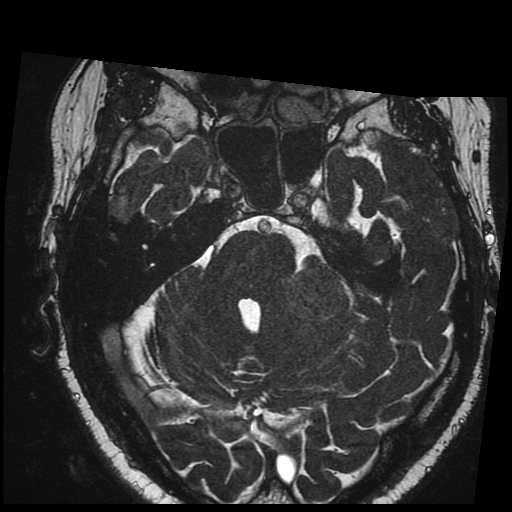
Routine clinical MRI of the inner ear region (axial, 1.5 T), man; right side of the patient on the left.
FIESTA image, slice 47/64 from the bottom; slice spacing 0.5 mm.
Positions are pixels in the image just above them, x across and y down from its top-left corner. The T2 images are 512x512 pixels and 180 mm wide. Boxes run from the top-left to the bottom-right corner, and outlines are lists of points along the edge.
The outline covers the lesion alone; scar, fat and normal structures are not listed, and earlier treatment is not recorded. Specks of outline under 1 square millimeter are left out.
There is a left-sided vestibular schwannoma, box {"left": 282, "top": 255, "right": 350, "bottom": 324}. It measures 25 x 23 mm on this slice (longest diameter and the width at right angles to it). Compared with the bright fluid it appears gray.
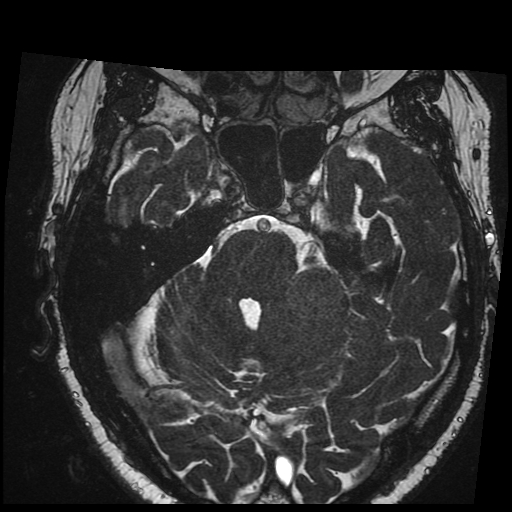
Slice 49 of 64.
The tumor on this image: box {"left": 285, "top": 267, "right": 349, "bottom": 323}. It measures 24 x 20 mm on this slice (longest diameter and the width at right angles to it).
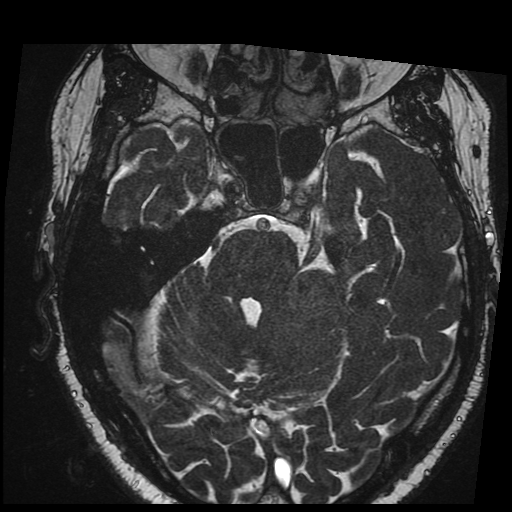
Slice 51 of 64.
The tumor on this image: box {"left": 288, "top": 269, "right": 346, "bottom": 323}. It measures 22 x 21 mm on this slice (longest diameter and the width at right angles to it).
These levels pass through the upper part of a left vestibular schwannoma that spans 26 mm from bottom to top.